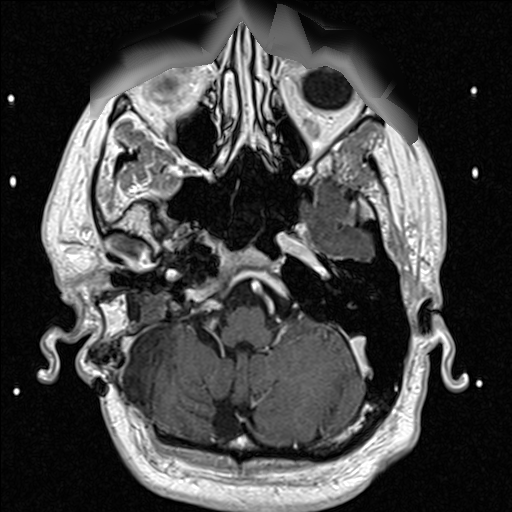
MRI through the posterior fossa, axial plane, 1.5 T. 43-year-old man; planning study for stereotactic radiosurgery. Anterior is up and the patient's left is on the viewer's right.
Slice 51 of 120, post-gadolinium T1-weighted (1.5 mm spacing, numbered from below).
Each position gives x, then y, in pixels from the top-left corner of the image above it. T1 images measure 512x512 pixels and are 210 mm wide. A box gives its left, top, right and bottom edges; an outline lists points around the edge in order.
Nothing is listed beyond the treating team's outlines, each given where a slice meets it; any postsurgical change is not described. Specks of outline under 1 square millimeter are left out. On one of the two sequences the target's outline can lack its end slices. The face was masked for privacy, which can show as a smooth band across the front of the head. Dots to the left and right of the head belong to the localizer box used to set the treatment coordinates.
Right vestibular schwannoma: box {"left": 207, "top": 300, "right": 221, "bottom": 309}. It measures 5.6 x 4.1 mm on this slice (longest diameter and the width at right angles to it). It enhances and is brighter than brain. This slice clips the lower edge of the tumor.
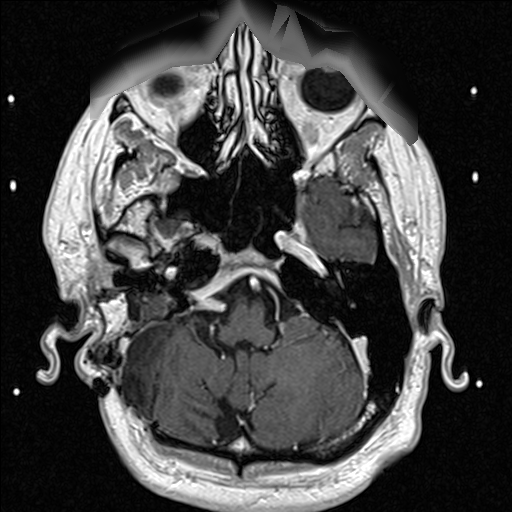
Post-gadolinium T1-weighted, one slice higher (52/120).
The tumor on this image: box {"left": 197, "top": 297, "right": 226, "bottom": 312}. It measures 12 x 6.5 mm on this slice (longest diameter and the width at right angles to it). It enhances strongly and fairly evenly.
These levels pass through the lower part of a right vestibular schwannoma that spans 24 mm from bottom to top.